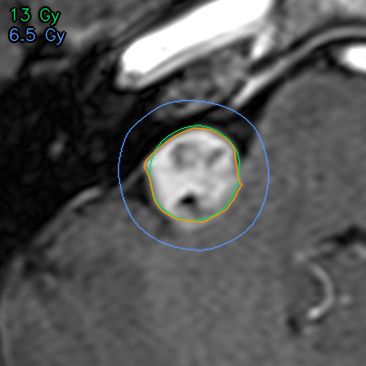
Close-up axial MR images (50 mm field) with the lines of a single-session Gamma Knife plan; 59-year-old female patient, patient's left on the viewer's right.
Lower level, contrast-enhanced T1-weighted 3D gradient-echo.
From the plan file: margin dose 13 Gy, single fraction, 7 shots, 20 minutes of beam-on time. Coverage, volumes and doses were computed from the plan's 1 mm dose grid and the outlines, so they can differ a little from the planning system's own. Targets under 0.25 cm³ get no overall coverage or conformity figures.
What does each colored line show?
The orange line is the outline of the target, a right vestibular schwannoma (acoustic neuroma). The green line is the prescription isodose, 13 Gy, and the blue line is half of it, 6.5 Gy. The prescription line covers about 96% of the target on this slice.
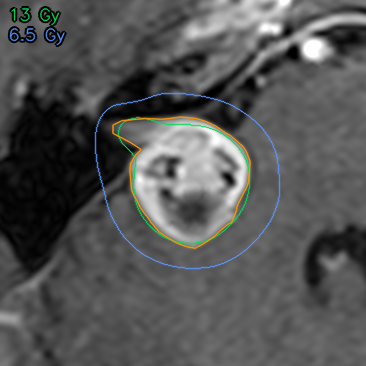
Contrast-enhanced T1-weighted 3D gradient-echo, largest cross-section of the target.
The prescription line covers about 94% of the target on this slice.
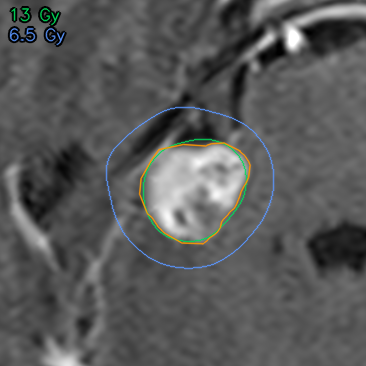
Upper level, contrast-enhanced T1-weighted 3D gradient-echo.
The prescription line covers about 96% of the target on this slice.
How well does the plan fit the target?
The 13 Gy line is the 50% isodose (maximum about 26 Gy). It encloses 2.3 cm³ and covers about 95% of the 2.2 cm³ target, with selectivity near 0.92, a Paddick index near 0.88 and a gradient index near 2.7.